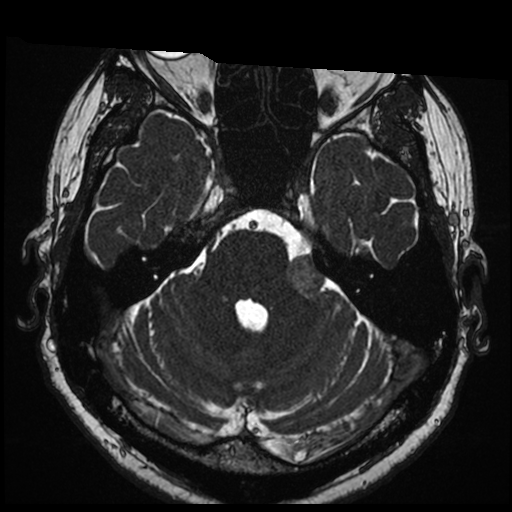
Axial MRI of the internal auditory canals at 1.5 T in a man, from routine clinical care. The patient's right is on the left of the image.
FIESTA, slice 67 of 116 (counted upward, 0.5 mm apart).
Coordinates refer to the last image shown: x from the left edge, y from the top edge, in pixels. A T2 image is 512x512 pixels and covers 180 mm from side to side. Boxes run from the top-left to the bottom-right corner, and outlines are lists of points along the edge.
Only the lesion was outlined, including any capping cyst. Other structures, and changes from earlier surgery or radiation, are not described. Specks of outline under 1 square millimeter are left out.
On the patient's left side there is a vestibular schwannoma: outline (299,255), (288,262), (286,268), (286,279), (290,287), (303,298), (309,299), (322,288), (325,280), (323,273), (315,267), (315,264), (309,257). It measures 16 x 13 mm on this slice (longest diameter and the width at right angles to it). Its signal is lower than that of CSF on this sequence.
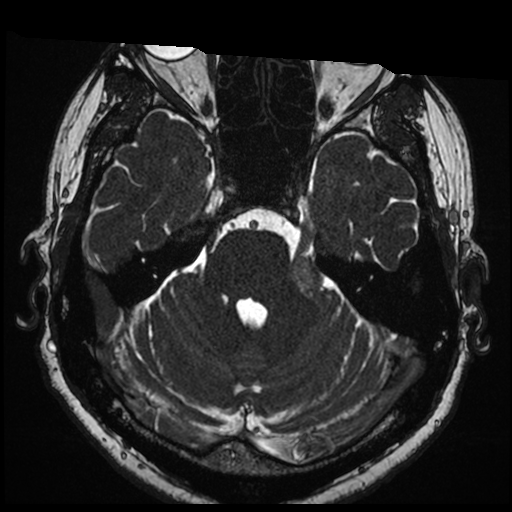
1 mm higher: slice 69/116.
Tumor: outline (297,257), (290,268), (290,276), (293,284), (295,285), (297,290), (303,294), (311,294), (313,292), (316,292), (321,287), (322,277), (315,268), (315,264), (311,260), (308,260), (304,257). It measures 14 x 10 mm on this slice (longest diameter and the width at right angles to it). Compared with the bright fluid it appears gray.
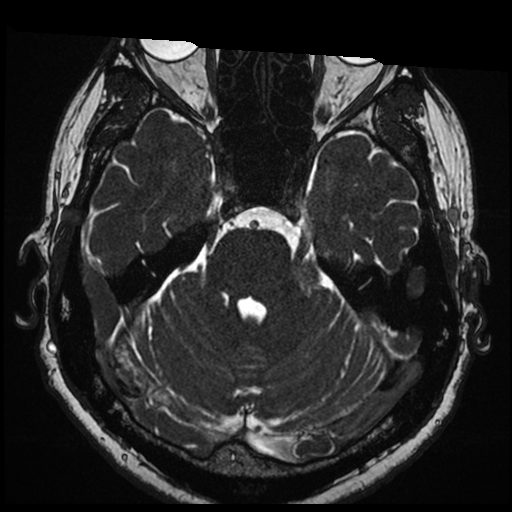
1 mm higher: slice 71/116.
Tumor: outline (295,266), (294,276), (296,277), (297,282), (300,285), (315,285), (318,282), (318,273), (317,273), (317,270), (315,269), (315,267), (313,266), (313,264), (311,264), (311,263), (302,263), (302,264), (298,264), (297,266). It measures 9.8 x 8.6 mm on this slice (longest diameter and the width at right angles to it).
These levels pass through the upper part of a left vestibular schwannoma that spans 18 mm from bottom to top.